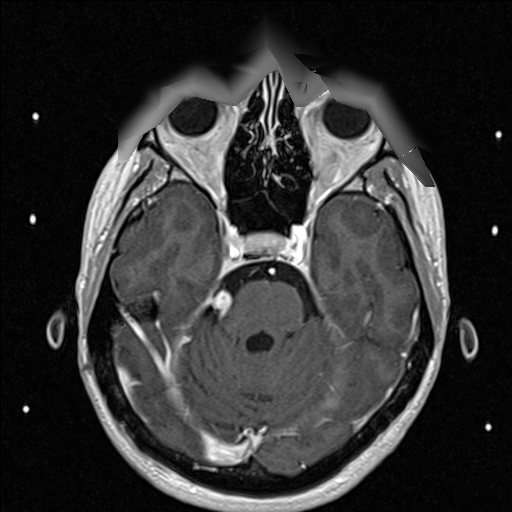
Stereotactic planning MRI (1.5 T), axial, 43-year-old woman. Standard radiological display.
Post-gadolinium T1-weighted image, slice 42/120 from the bottom; slice spacing 1.5 mm.
FINDINGS:
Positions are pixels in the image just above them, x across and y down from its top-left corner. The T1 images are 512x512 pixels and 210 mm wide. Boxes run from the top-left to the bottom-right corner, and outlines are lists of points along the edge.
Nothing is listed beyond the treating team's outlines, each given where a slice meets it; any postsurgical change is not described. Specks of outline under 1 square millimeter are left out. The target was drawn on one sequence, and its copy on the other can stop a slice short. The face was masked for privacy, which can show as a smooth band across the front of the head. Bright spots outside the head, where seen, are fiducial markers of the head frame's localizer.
Right vestibular schwannoma (acoustic neuroma): box x1=212, y1=290, x2=232, y2=317. On this slice it is 11 mm along its longest axis and 8.2 mm across. It is bright after contrast.
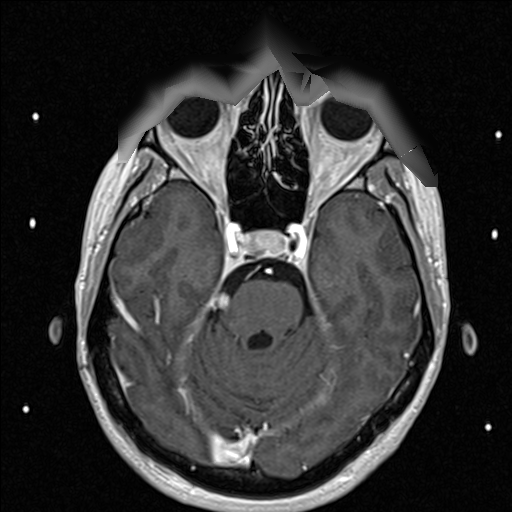
Slice 43 of 120, post-gadolinium T1-weighted.
Schwannoma, box x1=218, y1=294, x2=229, y2=308. On this slice it is 6.1 mm along its longest axis and 4.9 mm across.
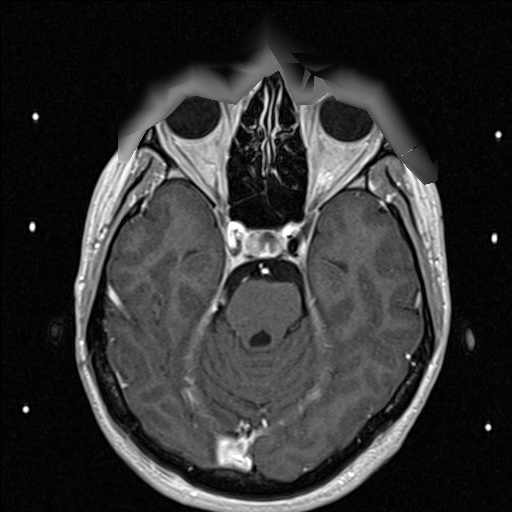
Slice 44 of 120, post-gadolinium T1-weighted.
Schwannoma, box x1=220, y1=299, x2=224, y2=303. On this slice it is 2.1 mm along its longest axis and 1.4 mm across. It enhances and is brighter than brain. This is the highest slice with a tumor outline.
Summary:
These levels pass through the upper part of a right vestibular schwannoma (acoustic neuroma) that spans 16 mm from bottom to top.